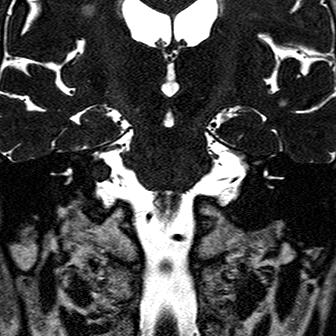
Coronal MRI of the internal auditory canals at 1.5 T in a male patient, from routine clinical care. The patient's right is on the left of the image.
Slice 26 of 40, high-resolution T2-weighted (DRIVE) (0.7 mm spacing, numbered from anterior to posterior).
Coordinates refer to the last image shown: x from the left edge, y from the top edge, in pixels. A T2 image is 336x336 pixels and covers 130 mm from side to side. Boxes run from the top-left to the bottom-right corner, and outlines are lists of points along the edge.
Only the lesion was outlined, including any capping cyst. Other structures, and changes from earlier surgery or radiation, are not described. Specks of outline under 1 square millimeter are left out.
Vestibular schwannoma on the right, outline [91,160], [91,164], [89,165], [90,169], [87,170], [88,176], [95,178], [96,181], [104,181], [108,177], [110,177], [111,168], [109,167], [109,165], [104,163], [104,160], [102,159]. On this slice it is 9.8 mm along its longest axis and 8.7 mm across. Compared with the bright fluid it appears gray.
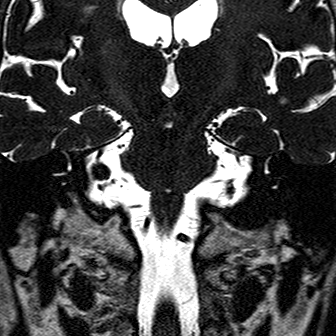
Slice 28 of 40, 1.4 mm further back.
Schwannoma, outline [92,166], [92,171], [94,173], [94,178], [98,178], [98,179], [108,179], [109,178], [110,172], [108,170], [108,166], [106,166], [102,163], [97,163], [96,165]. On this slice it is 8 mm along its longest axis and 6.8 mm across. Its signal is lower than that of CSF on this sequence.
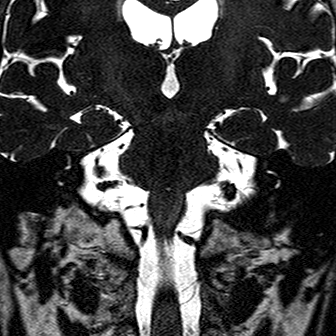
Slice 30 of 40, 1.4 mm further back.
Schwannoma, box {"left": 97, "top": 167, "right": 105, "bottom": 178}. On this slice it is 5.2 mm along its longest axis and 3.4 mm across. This is the most posterior slice with a tumor outline.
These levels pass through the back part of the tumor, which measures 11 mm from front to back in all.